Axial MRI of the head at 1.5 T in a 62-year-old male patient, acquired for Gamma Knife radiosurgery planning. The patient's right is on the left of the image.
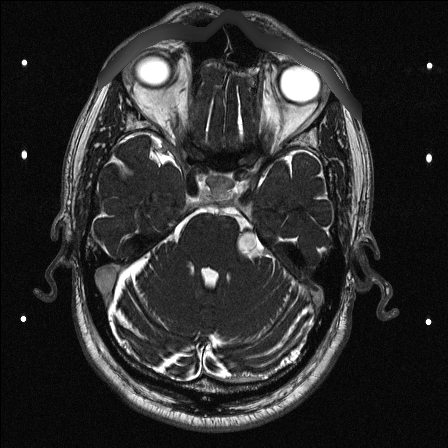
CISS, slice 44 of 80 (counted upward, 1.5 mm apart).
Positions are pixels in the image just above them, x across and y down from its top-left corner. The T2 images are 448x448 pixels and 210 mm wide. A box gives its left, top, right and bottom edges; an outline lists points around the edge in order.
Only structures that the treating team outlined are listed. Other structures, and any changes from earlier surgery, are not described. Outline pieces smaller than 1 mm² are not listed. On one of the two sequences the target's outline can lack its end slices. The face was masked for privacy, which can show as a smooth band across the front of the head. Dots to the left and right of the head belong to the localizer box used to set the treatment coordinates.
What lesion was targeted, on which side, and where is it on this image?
Vestibular schwannoma (acoustic neuroma) on the left, outline (252,231), (254,234), (255,243), (254,249), (252,253), (246,256), (239,255), (237,247), (240,239), (246,231), (249,231). On this slice it is 13 mm along its longest axis and 8.4 mm across.
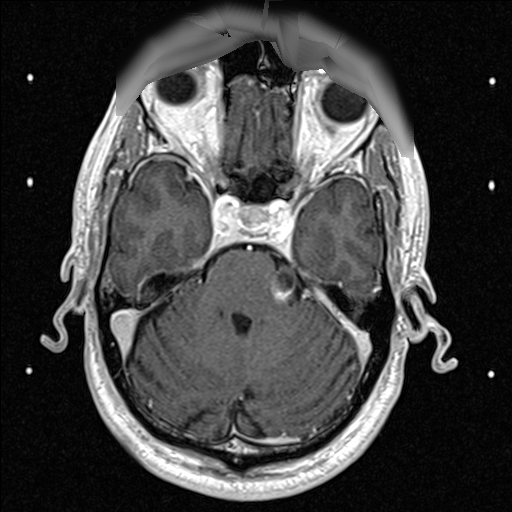
The matching T1-weighted with contrast slice (47 of 120).
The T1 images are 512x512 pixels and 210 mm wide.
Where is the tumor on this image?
Schwannoma, outline (278,301), (274,299), (272,290), (274,281), (283,270), (287,269), (291,270), (293,274), (294,286), (293,291), (290,298), (284,301). On this slice it is 14 mm along its longest axis and 9 mm across. Much of its interior does not enhance and looks cystic.
This level passes through the upper part of the tumor, which is 20 mm tall in all.